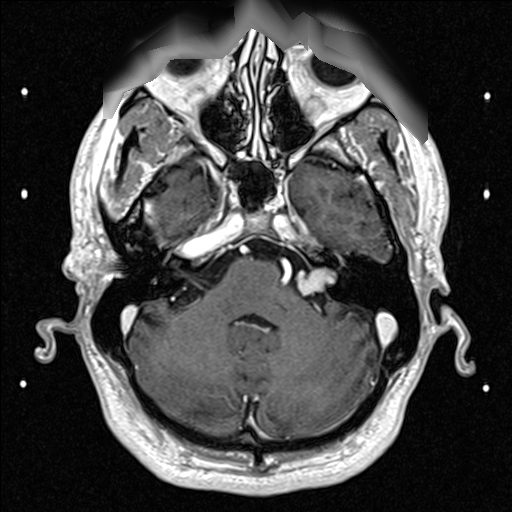
52-year-old man. Axial 1.5 T MRI through the skull base and posterior fossa, done to plan Gamma Knife treatment; right side of the patient on the left.
T1-weighted with contrast image, slice 34/120 from the bottom; slice spacing 1.5 mm.
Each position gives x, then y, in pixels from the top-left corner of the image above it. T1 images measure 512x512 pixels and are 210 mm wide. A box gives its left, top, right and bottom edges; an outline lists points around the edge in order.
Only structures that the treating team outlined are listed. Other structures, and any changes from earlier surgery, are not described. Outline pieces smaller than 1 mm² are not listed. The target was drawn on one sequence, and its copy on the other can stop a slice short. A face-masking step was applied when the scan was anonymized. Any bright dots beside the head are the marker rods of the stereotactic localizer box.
There is a left-sided acoustic neuroma (vestibular schwannoma), box x1=296, y1=268, x2=336, y2=296. It measures 17 x 11 mm on this slice (longest diameter and the width at right angles to it). It enhances and is brighter than brain.
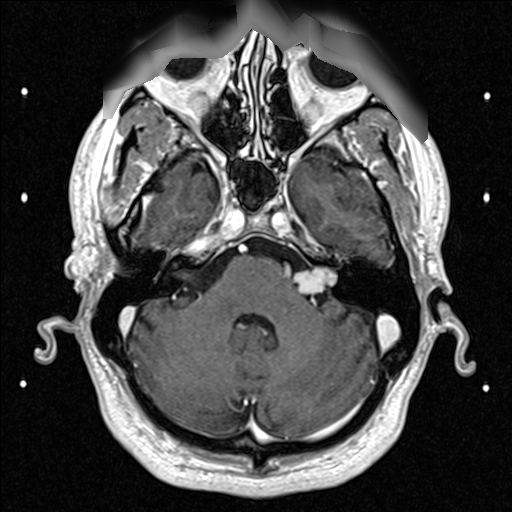
Slice 35 of 120, T1-weighted with contrast.
Schwannoma, box x1=293, y1=267, x2=337, y2=294. It measures 18 x 11 mm on this slice (longest diameter and the width at right angles to it). Enhancement is strong and mostly uniform.
These levels pass through the middle part of the tumor, which is 14 mm tall in all.